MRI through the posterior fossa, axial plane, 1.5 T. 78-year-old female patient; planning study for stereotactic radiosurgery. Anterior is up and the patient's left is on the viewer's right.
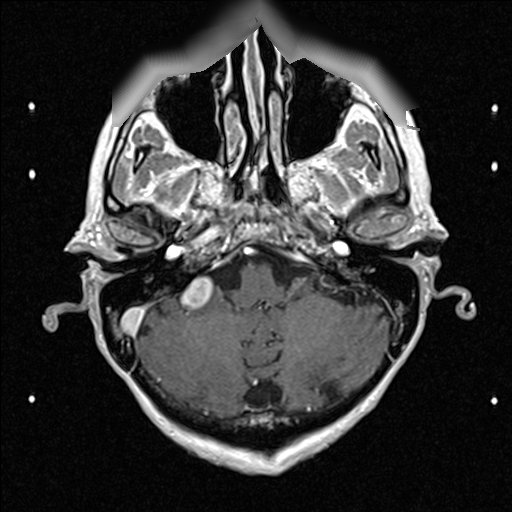
Slice 30 of 120, T1-weighted with contrast (1.5 mm spacing, numbered from below).
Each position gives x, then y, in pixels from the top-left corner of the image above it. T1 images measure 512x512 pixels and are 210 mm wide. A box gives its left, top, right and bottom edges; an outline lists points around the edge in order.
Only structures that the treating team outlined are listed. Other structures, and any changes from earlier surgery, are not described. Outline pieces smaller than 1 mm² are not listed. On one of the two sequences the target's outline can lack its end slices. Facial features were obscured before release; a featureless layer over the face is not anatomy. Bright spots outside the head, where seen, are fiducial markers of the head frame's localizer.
On the patient's right side there is a vestibular schwannoma: outline [181,302], [182,297], [193,281], [197,278], [203,277], [210,279], [213,285], [212,290], [208,301], [202,306], [195,309], [187,308]. On this slice it is 15 mm along its longest axis and 10 mm across. Enhancement is strong and mostly uniform.
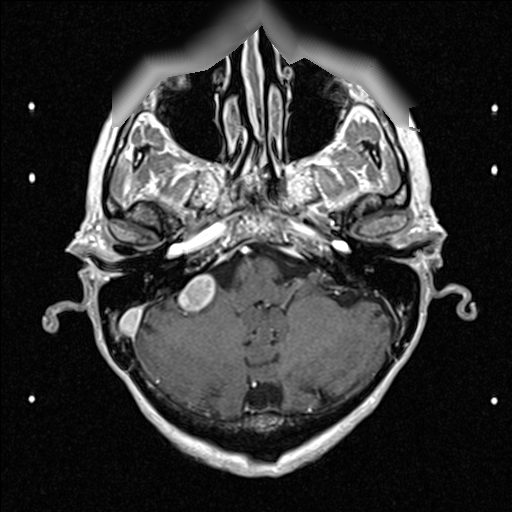
Slice 31 of 120, T1-weighted with contrast.
The tumor on this image: outline [179,303], [180,294], [194,278], [205,274], [213,278], [215,283], [215,293], [211,301], [205,307], [198,311], [188,311], [183,308]. On this slice it is 18 mm along its longest axis and 12 mm across.
These levels pass through the lower part of the tumor, which is 24 mm tall in all.